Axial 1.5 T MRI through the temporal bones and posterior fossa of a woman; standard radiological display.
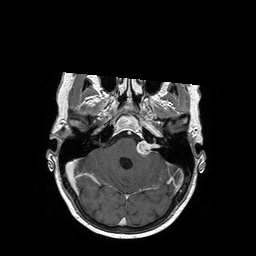
Slice 33 of 95, contrast-enhanced T1-weighted (2 mm spacing, numbered from below).
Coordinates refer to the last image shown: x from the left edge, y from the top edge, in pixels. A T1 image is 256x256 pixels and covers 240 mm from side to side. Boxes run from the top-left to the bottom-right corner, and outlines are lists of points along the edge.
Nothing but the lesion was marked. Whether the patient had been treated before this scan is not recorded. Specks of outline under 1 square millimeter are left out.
Left vestibular schwannoma: outline (x=136, y=150), (x=141, y=155), (x=146, y=156), (x=151, y=152), (x=152, y=148), (x=160, y=148), (x=161, y=146), (x=158, y=144), (x=148, y=144), (x=146, y=140), (x=143, y=140), (x=138, y=143), (x=138, y=145), (x=136, y=146). Longest in-plane diameter 24 mm, perpendicular width 15 mm. It enhances and is brighter than brain.
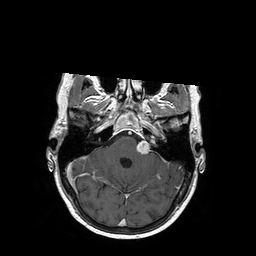
Slice 34 of 95, 2 mm higher.
Tumor: outline (x=136, y=150), (x=139, y=153), (x=145, y=155), (x=151, y=151), (x=150, y=147), (x=151, y=146), (x=157, y=148), (x=158, y=145), (x=152, y=145), (x=152, y=144), (x=148, y=143), (x=147, y=141), (x=140, y=141), (x=140, y=143), (x=138, y=143), (x=138, y=145), (x=136, y=146). Longest in-plane diameter 21 mm, perpendicular width 14 mm.
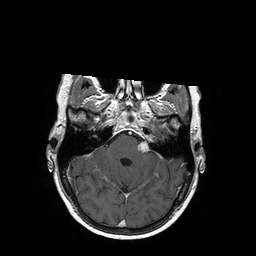
Slice 35 of 95, 2 mm higher.
Tumor: outline (x=147, y=141), (x=141, y=142), (x=137, y=146), (x=137, y=150), (x=140, y=153), (x=146, y=153), (x=146, y=152), (x=150, y=151). Longest in-plane diameter 13 mm, perpendicular width 13 mm.
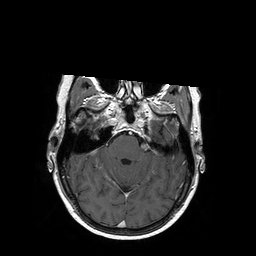
Slice 36 of 95, 2 mm higher.
Tumor: outline (x=145, y=142), (x=145, y=143), (x=141, y=144), (x=141, y=148), (x=146, y=151), (x=150, y=148), (x=150, y=146). Longest in-plane diameter 9.1 mm, perpendicular width 8 mm. It is bright after contrast. The tumor's outline ends on this slice.
These levels pass through the upper part of the tumor, which is 16 mm tall in all.